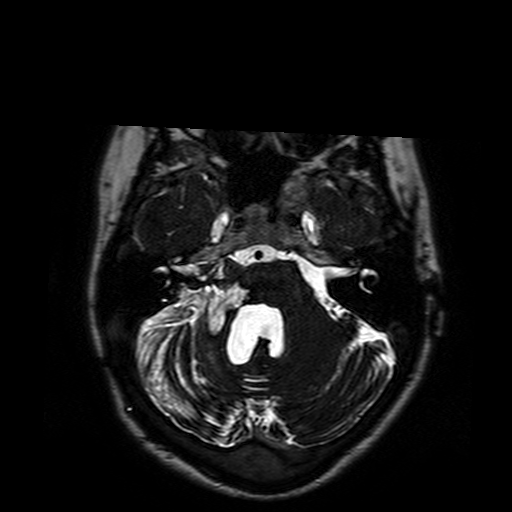
Axial MRI of the internal auditory canals at 1.5 T in a female patient, from routine clinical care. The patient's right is on the left of the image.
Slice 44 of 77, heavily T2-weighted (0.7 mm spacing, numbered from below).
FINDINGS:
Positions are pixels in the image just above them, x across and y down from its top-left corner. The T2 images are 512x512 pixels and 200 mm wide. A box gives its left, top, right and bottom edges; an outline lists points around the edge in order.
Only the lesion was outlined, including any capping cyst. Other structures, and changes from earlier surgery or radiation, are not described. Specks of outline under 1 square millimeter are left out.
Right vestibular schwannoma (acoustic neuroma): outline [228,258], [220,258], [215,266], [200,265], [204,273], [213,275], [216,279], [209,302], [209,332], [213,335], [222,330], [227,311], [243,306], [243,301], [250,294], [250,291], [244,291], [236,283], [245,269]. Longest in-plane diameter 31 mm, perpendicular width 21 mm.
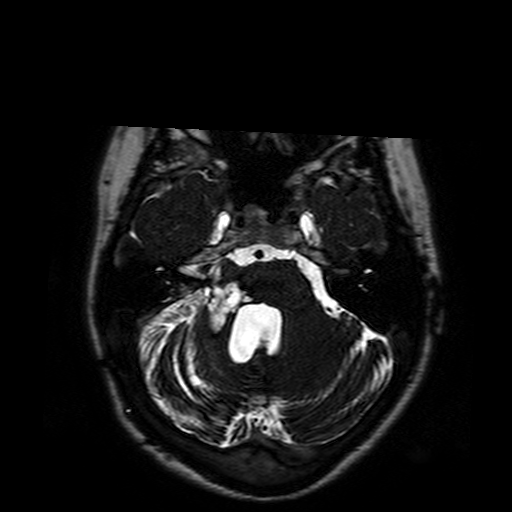
Slice 46 of 77.
The tumor on this image: outline [227,258], [213,267], [202,266], [202,273], [213,279], [215,286], [209,304], [214,333], [224,328], [228,315], [235,313], [239,304], [253,302], [253,298], [246,297], [246,292], [237,287], [244,270]. Longest in-plane diameter 30 mm, perpendicular width 22 mm.
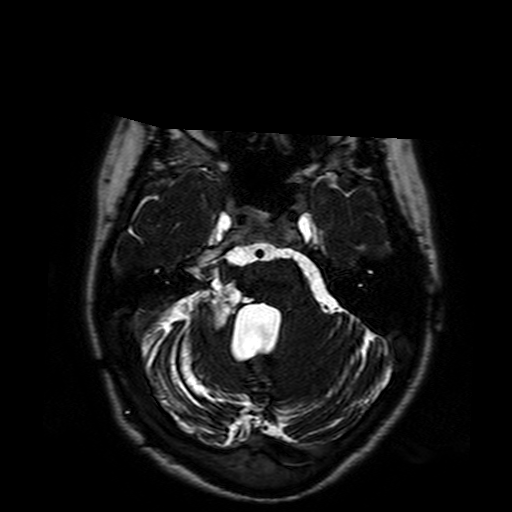
Slice 48 of 77.
The tumor on this image: outline [224,260], [201,269], [202,275], [212,279], [211,286], [215,289], [209,303], [215,331], [227,325], [227,319], [235,312], [238,304], [248,304], [252,299], [245,298], [235,288], [237,274], [229,269]. Longest in-plane diameter 28 mm, perpendicular width 21 mm.
Summary:
These levels pass through the middle part of a right vestibular schwannoma (acoustic neuroma) that spans 13 mm from bottom to top.